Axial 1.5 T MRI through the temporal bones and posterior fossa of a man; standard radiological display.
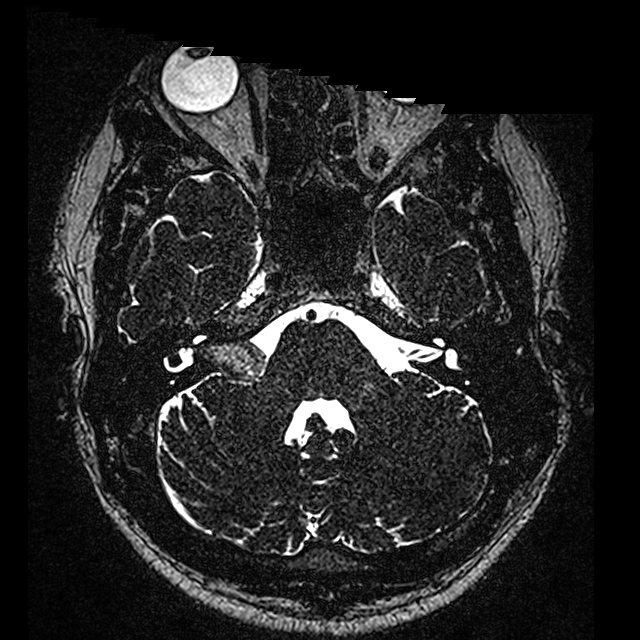
Heavily T2-weighted, slice 38 of 72 (counted upward, 0.6 mm apart).
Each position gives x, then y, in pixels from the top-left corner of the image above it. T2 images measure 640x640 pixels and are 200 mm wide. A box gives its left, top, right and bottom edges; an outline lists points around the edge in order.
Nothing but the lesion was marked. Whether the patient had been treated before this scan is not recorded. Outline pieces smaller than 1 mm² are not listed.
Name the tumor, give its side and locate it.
On the patient's right side there is a vestibular schwannoma: outline (201 345), (201 351), (205 357), (216 366), (226 379), (232 382), (252 383), (262 373), (267 362), (267 355), (259 345), (250 340), (229 341), (219 345). It measures 21 x 14 mm on this slice (longest diameter and the width at right angles to it). It is darker than the cerebrospinal fluid.
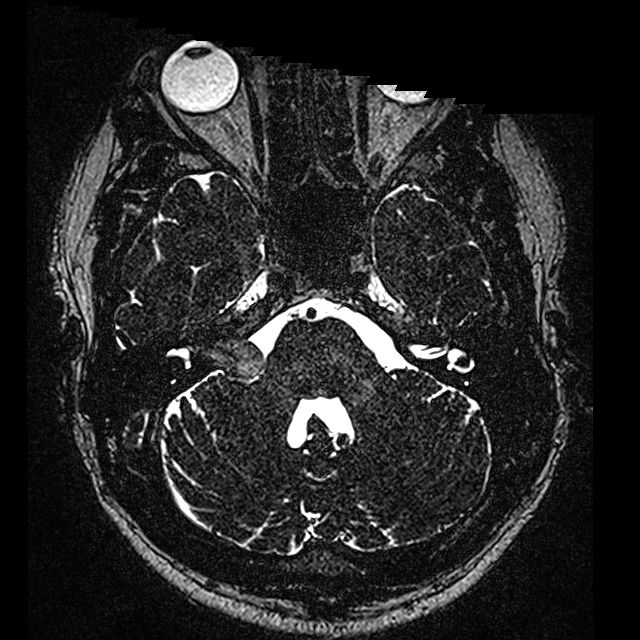
Slice 40 of 72.
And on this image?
Tumor: outline (199 345), (199 355), (204 360), (212 362), (220 370), (236 379), (254 380), (264 369), (264 356), (259 348), (248 341), (217 340), (207 345). It measures 22 x 12 mm on this slice (longest diameter and the width at right angles to it). Its signal is lower than that of CSF on this sequence.
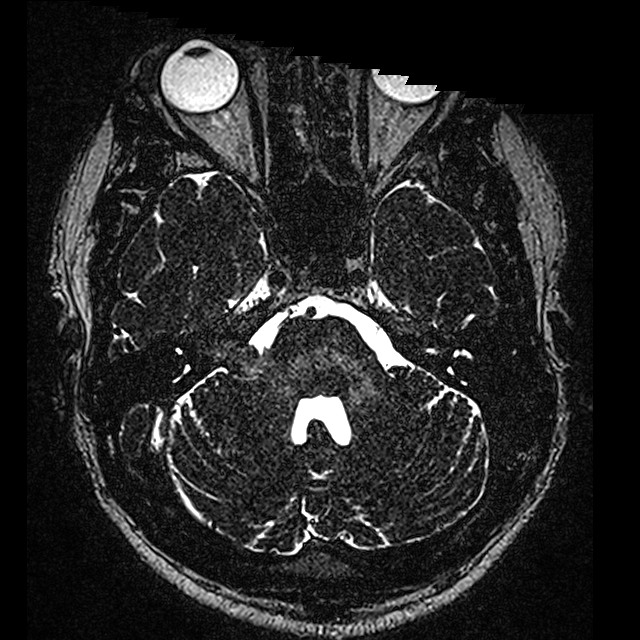
Slice 42 of 72.
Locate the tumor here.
Tumor: outline (199 342), (198 350), (201 353), (210 356), (229 373), (238 378), (251 380), (259 376), (267 368), (259 349), (244 340), (211 336). It measures 23 x 12 mm on this slice (longest diameter and the width at right angles to it). It is darker than the cerebrospinal fluid.
These levels pass through the middle part of the tumor, which is 11 mm tall in all.